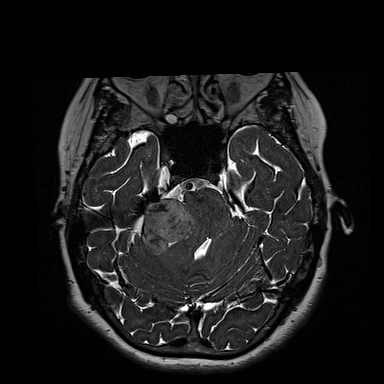
Routine MRI of the internal auditory meatuses and cerebellopontine angles, axial plane, 3 T, woman. The patient's left is on the viewer's right.
T2-weighted 3D SPACE, slice 59 of 88 (counted upward, 0.5 mm apart).
FINDINGS:
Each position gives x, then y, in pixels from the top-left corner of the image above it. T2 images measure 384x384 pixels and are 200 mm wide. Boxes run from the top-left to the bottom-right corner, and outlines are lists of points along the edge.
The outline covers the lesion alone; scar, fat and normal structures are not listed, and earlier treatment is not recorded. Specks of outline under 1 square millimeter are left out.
On the patient's right side there is a vestibular schwannoma (acoustic neuroma): outline (178,199), (162,199), (158,203), (148,204), (145,216), (141,216), (136,224), (136,230), (142,234), (142,241), (146,249), (153,254), (166,251), (169,242), (183,239), (195,225), (195,219), (187,206). It measures 31 x 28 mm on this slice (longest diameter and the width at right angles to it). Its signal is lower than that of CSF on this sequence.
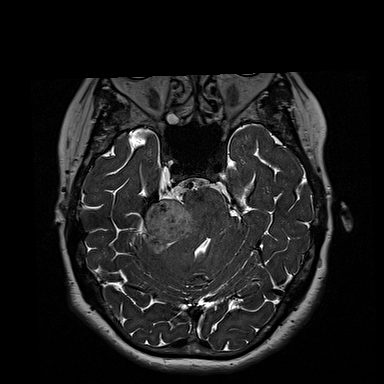
Slice 61 of 88, 1 mm higher.
Schwannoma, outline (175,200), (165,199), (153,204), (144,216), (145,226), (143,227), (142,239), (146,242), (147,247), (155,253), (162,252), (168,242), (182,238), (191,226), (191,217), (181,203). It measures 29 x 25 mm on this slice (longest diameter and the width at right angles to it). It is darker than the cerebrospinal fluid.
IMPRESSION:
These levels pass through the upper part of the tumor, which is 34 mm tall in all.